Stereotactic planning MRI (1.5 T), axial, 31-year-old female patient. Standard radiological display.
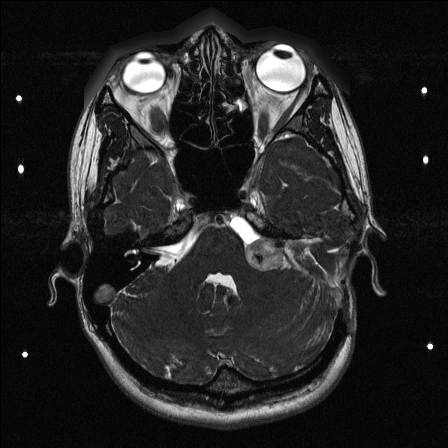
Thin-slice T2-weighted CISS image, slice 28/80 from the bottom; slice spacing 1.5 mm.
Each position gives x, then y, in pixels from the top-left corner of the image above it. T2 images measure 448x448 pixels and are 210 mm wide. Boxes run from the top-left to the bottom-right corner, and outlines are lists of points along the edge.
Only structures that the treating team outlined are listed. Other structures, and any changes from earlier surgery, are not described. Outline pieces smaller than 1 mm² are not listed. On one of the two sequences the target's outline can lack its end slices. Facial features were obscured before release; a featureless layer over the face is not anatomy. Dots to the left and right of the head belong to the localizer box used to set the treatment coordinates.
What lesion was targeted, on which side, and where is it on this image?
On the patient's left side there is a vestibular schwannoma: box (x1=246 y1=238 x2=285 y2=270). On this slice it is 19 mm along its longest axis and 16 mm across. It is darker than the cerebrospinal fluid.
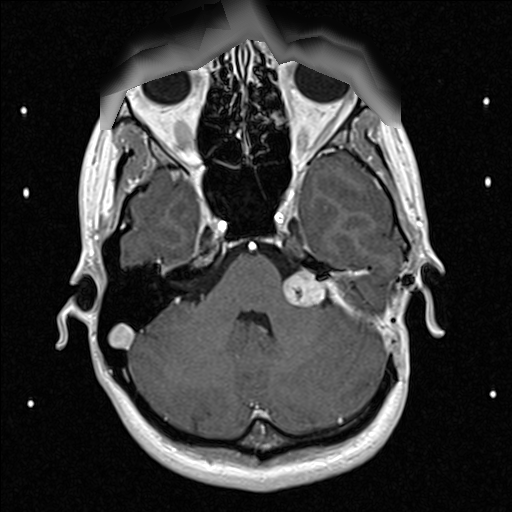
Post-gadolinium T1-weighted image at about the same level (slice 37 of 120).
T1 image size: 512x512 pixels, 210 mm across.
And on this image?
The tumor on this image: box (x1=283 y1=270 x2=329 y2=307). On this slice it is 20 mm along its longest axis and 16 mm across. Enhancement is heterogeneous, with some poorly enhancing parts.
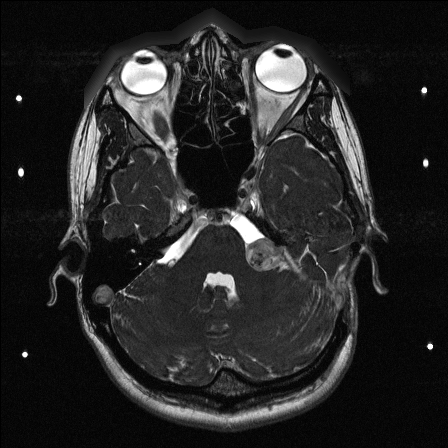
Slice 29 of 80, thin-slice T2-weighted CISS.
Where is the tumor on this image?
The tumor on this image: box (x1=246 y1=238 x2=284 y2=269). On this slice it is 18 mm along its longest axis and 15 mm across.
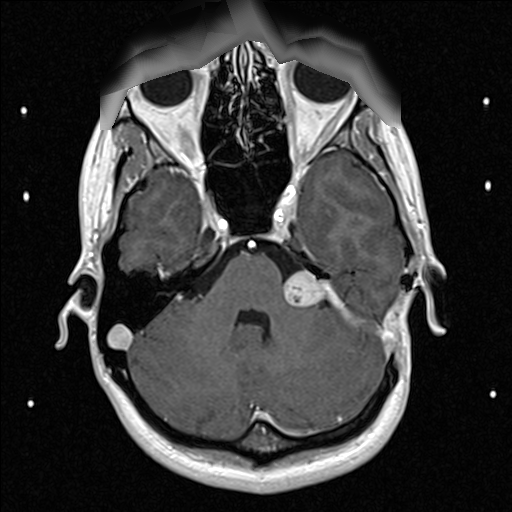
Post-gadolinium T1-weighted image at about the same level (slice 38 of 120).
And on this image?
The tumor on this image: box (x1=284 y1=271 x2=326 y2=306). On this slice it is 18 mm along its longest axis and 15 mm across. The lesion enhances.
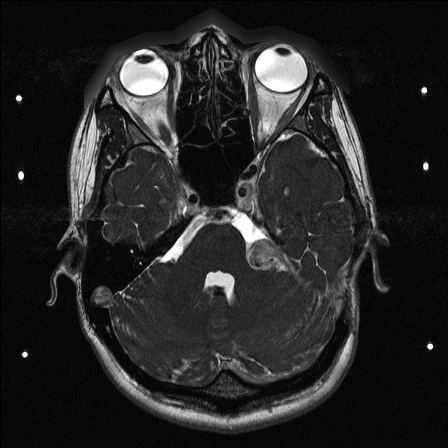
Slice 30 of 80, thin-slice T2-weighted CISS.
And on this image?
The tumor on this image: box (x1=247 y1=240 x2=285 y2=270). On this slice it is 18 mm along its longest axis and 14 mm across. Compared with the bright fluid it appears gray.
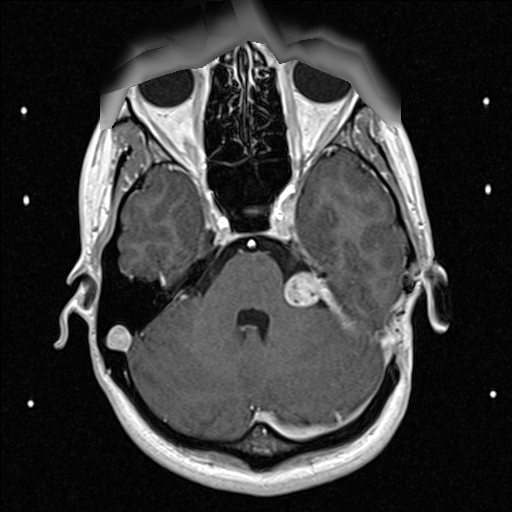
Post-gadolinium T1-weighted image at about the same level (slice 39 of 120).
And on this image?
The tumor on this image: box (x1=284 y1=273 x2=328 y2=307). On this slice it is 18 mm along its longest axis and 14 mm across. It is bright after contrast.
These levels pass through the middle part of a left vestibular schwannoma that spans 24 mm from bottom to top.